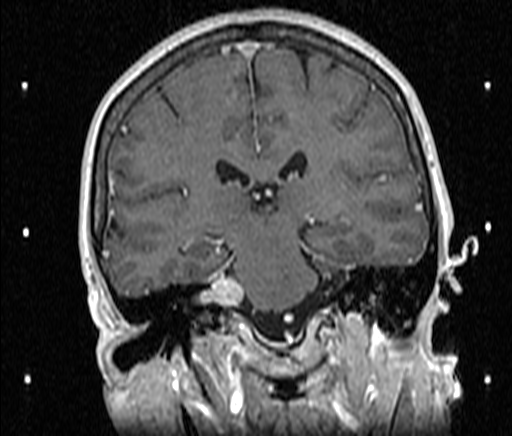
Coronal reformats of a 1.5 T MRI of the head in a 63-year-old female patient, acquired in the axial plane for Gamma Knife radiosurgery planning. The head is up and the patient's right is on the left of the image.
Post-gadolinium T1-weighted, coronal plane 1 of 3, front to back.
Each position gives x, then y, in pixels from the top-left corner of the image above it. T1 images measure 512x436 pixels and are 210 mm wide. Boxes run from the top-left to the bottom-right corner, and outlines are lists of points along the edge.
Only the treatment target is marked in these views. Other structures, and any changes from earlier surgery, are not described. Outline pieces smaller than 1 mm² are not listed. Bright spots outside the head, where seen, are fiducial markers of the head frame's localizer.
Acoustic neuroma (vestibular schwannoma) on the right, box {"left": 200, "top": 278, "right": 244, "bottom": 306}. It measures 18 mm from side to side and 11 mm from top to bottom in this plane. Enhancement is strong and mostly uniform.
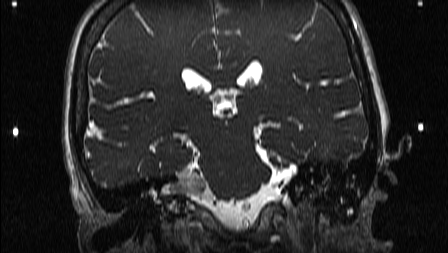
The same plane, thin-slice T2-weighted CISS.
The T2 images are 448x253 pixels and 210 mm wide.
Tumor: box {"left": 168, "top": 172, "right": 207, "bottom": 196}. It measures 18 mm from side to side and 11 mm from top to bottom in this plane. Compared with the bright fluid it appears gray.
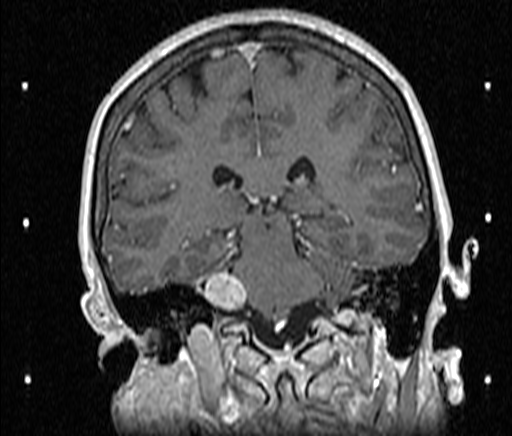
Post-gadolinium T1-weighted, coronal plane 2 of 3, front to back.
Tumor: box {"left": 205, "top": 270, "right": 247, "bottom": 312}. It measures 17 mm from side to side and 17 mm from top to bottom in this plane. The lesion enhances fairly homogeneously.
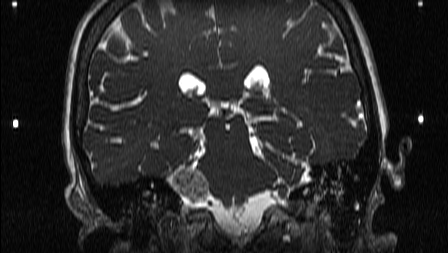
The same plane, thin-slice T2-weighted CISS.
Tumor: box {"left": 173, "top": 165, "right": 209, "bottom": 202}. It measures 17 mm from side to side and 17 mm from top to bottom in this plane.
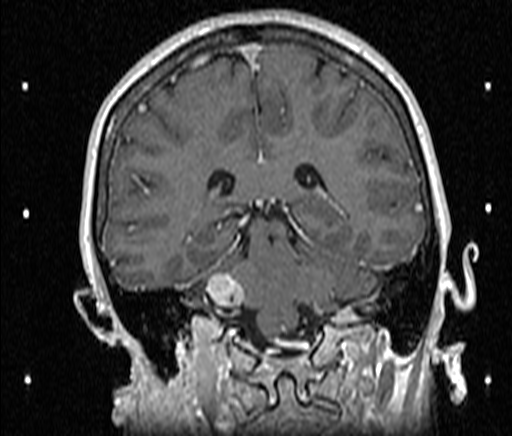
Post-gadolinium T1-weighted, coronal plane 3 of 3, front to back.
Tumor: box {"left": 207, "top": 273, "right": 245, "bottom": 306}. It measures 16 mm from side to side and 14 mm from top to bottom in this plane. It enhances and is brighter than brain.
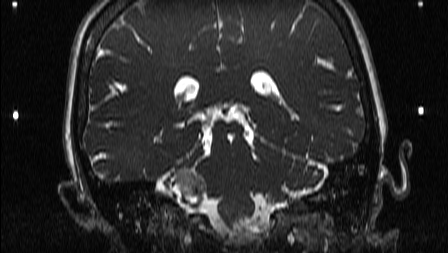
The same plane, thin-slice T2-weighted CISS.
Tumor: box {"left": 174, "top": 168, "right": 208, "bottom": 197}. It measures 16 mm from side to side and 14 mm from top to bottom in this plane. It is darker than the cerebrospinal fluid.
Overall extent on T1: 21 mm transverse, 16 mm anteroposterior, 18 mm craniocaudal. Volume 2.2 cm³.